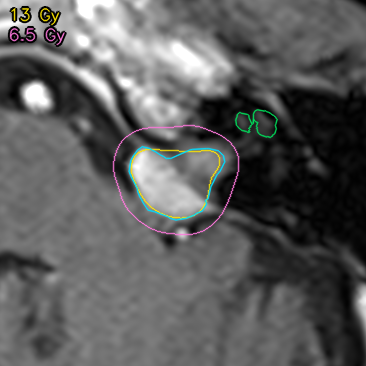
Radiosurgery plan review: outlines and dose lines on magnified axial MRI, field 50 mm wide, radiological orientation. 84-year-old female patient.
Lower level, contrast-enhanced T1-weighted 3D gradient-echo.
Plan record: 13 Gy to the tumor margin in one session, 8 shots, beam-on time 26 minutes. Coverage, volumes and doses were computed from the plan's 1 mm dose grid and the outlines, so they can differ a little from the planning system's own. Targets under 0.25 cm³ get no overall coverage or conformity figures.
A left vestibular schwannoma is outlined in cyan. The prescription dose of 13 Gy is drawn in yellow and the 6.5 Gy isodose in pink. Green: the left cochlea. On this slice about 94% of the target is inside the prescription isodose. On this slice the 6.5 Gy line does not reach the cochlea.
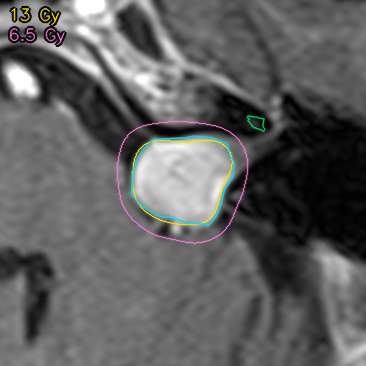
Level of the largest cross-section, contrast-enhanced T1-weighted 3D gradient-echo.
On this slice about 94% of the target is inside the prescription isodose. On this slice the 6.5 Gy line does not reach the cochlea.
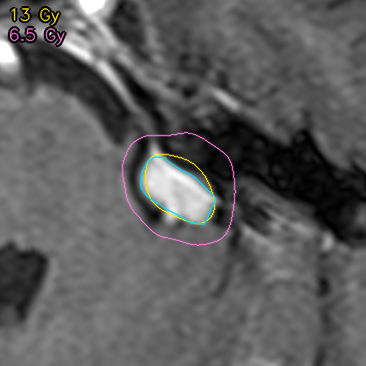
Contrast-enhanced T1-weighted 3D gradient-echo, upper part of the target.
On this slice about 96% of the target is inside the prescription isodose.
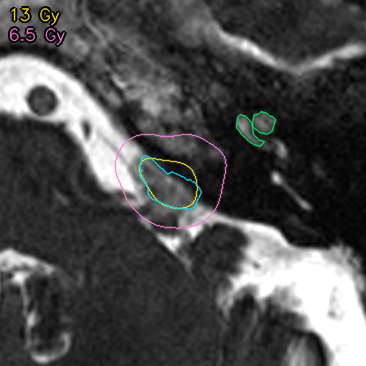
CISS, level of the cochlea.
On this slice about 94% of the target is inside the prescription isodose. On this slice the 6.5 Gy line does not reach the cochlea.
Target 0.84 cm³; prescription isodose volume 0.84 cm³; coverage ~93%; selectivity ~0.93; Paddick conformity index ~0.86; gradient index ~2.5; maximum dose ~28 Gy (prescription at the 47% isodose).
Whole-cochlea dose: mean ~2.4 Gy, maximum ~3.6 Gy.